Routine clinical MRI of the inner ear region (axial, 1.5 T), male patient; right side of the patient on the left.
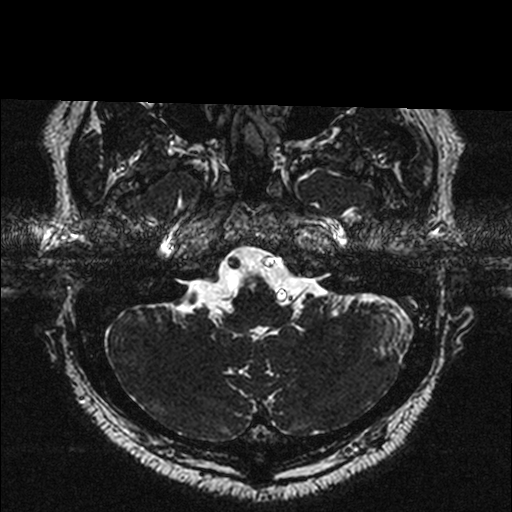
Thin-slice T2-weighted image, slice 13/40 from the bottom; slice spacing 0.8 mm.
FINDINGS:
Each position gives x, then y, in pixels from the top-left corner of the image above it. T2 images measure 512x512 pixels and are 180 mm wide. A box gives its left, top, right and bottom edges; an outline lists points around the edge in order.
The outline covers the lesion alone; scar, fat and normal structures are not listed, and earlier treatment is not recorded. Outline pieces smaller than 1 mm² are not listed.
There is a right-sided acoustic neuroma (vestibular schwannoma), box {"left": 190, "top": 295, "right": 196, "bottom": 303}. It measures 3.5 x 2.6 mm on this slice (longest diameter and the width at right angles to it). The tumor's outline begins on this slice and continues upward.
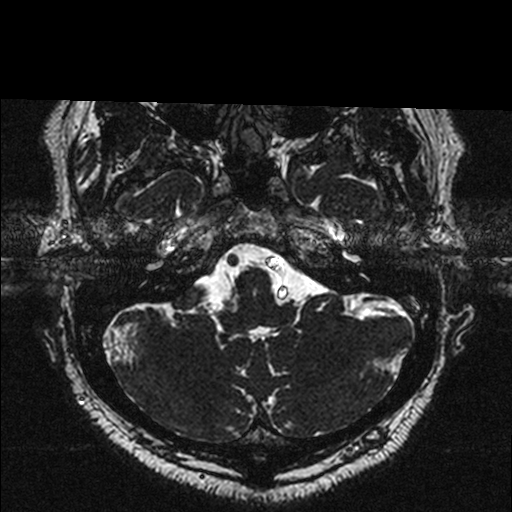
Slice 15 of 40.
The tumor on this image: box {"left": 173, "top": 287, "right": 204, "bottom": 310}. It measures 13 x 6.9 mm on this slice (longest diameter and the width at right angles to it). It is darker than the cerebrospinal fluid.
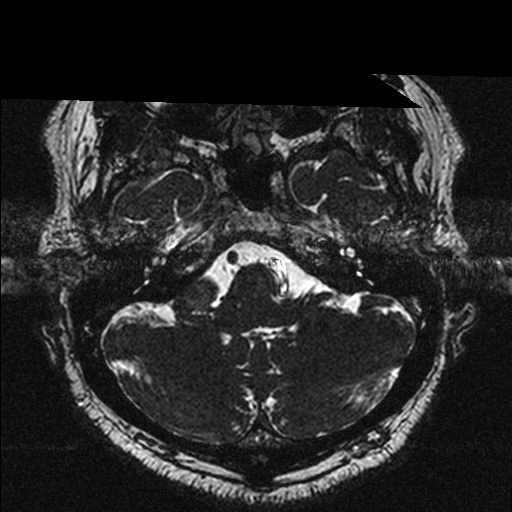
Slice 17 of 40.
The tumor on this image: box {"left": 173, "top": 279, "right": 218, "bottom": 320}. It measures 18 x 13 mm on this slice (longest diameter and the width at right angles to it). Compared with the bright fluid it appears gray.
IMPRESSION:
These levels pass through the lower part of a right acoustic neuroma (vestibular schwannoma) that spans 20 mm from bottom to top.